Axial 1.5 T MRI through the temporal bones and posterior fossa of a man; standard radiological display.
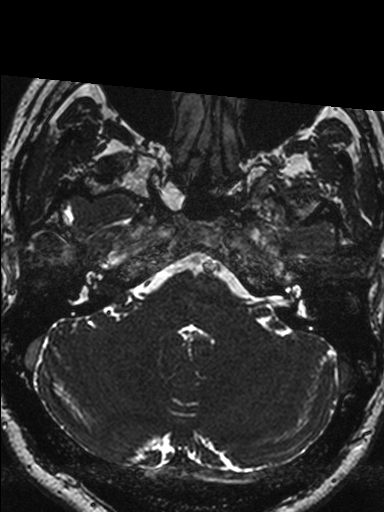
High-resolution T2-weighted (CISS), slice 41 of 64 (counted upward, 0.7 mm apart).
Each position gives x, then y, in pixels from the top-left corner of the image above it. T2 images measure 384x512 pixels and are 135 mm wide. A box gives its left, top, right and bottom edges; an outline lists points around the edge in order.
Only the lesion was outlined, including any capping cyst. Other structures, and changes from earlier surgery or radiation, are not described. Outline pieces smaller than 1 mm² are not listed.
On the patient's right side there is a vestibular schwannoma (acoustic neuroma): outline (x=92, y=280), (x=92, y=289), (x=112, y=296), (x=115, y=299), (x=115, y=303), (x=117, y=305), (x=120, y=305), (x=126, y=301), (x=128, y=295), (x=127, y=292), (x=120, y=290), (x=111, y=284), (x=103, y=284), (x=97, y=279). It measures 14 x 5.7 mm on this slice (longest diameter and the width at right angles to it). It is darker than the cerebrospinal fluid.
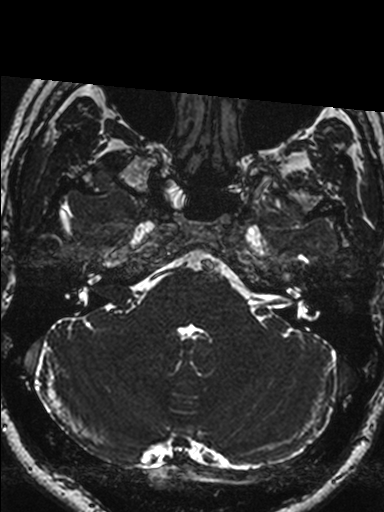
Slice 43 of 64, 1.4 mm higher.
Schwannoma, box x1=91, y1=285, x2=133, y2=309. It measures 15 x 8 mm on this slice (longest diameter and the width at right angles to it). It is darker than the cerebrospinal fluid.
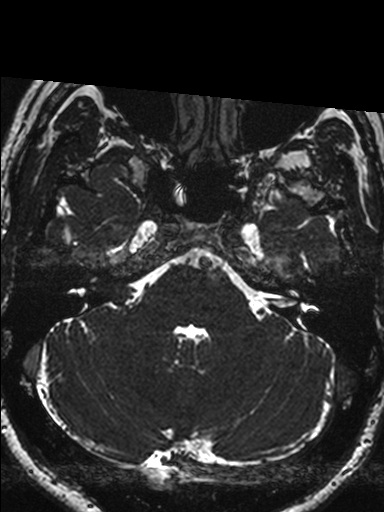
Slice 45 of 64, 1.4 mm higher.
Schwannoma, box x1=92, y1=280, x2=133, y2=305. It measures 15 x 8.7 mm on this slice (longest diameter and the width at right angles to it). Compared with the bright fluid it appears gray.
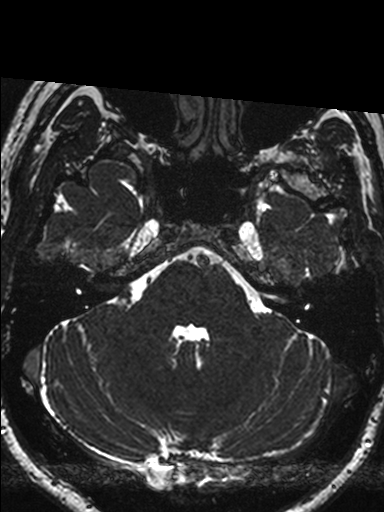
Slice 47 of 64, 1.4 mm higher.
Schwannoma, box x1=93, y1=281, x2=132, y2=299. It measures 15 x 5.6 mm on this slice (longest diameter and the width at right angles to it). Its signal is lower than that of CSF on this sequence.
These levels pass through most of the tumor, which is 6.3 mm tall in all.